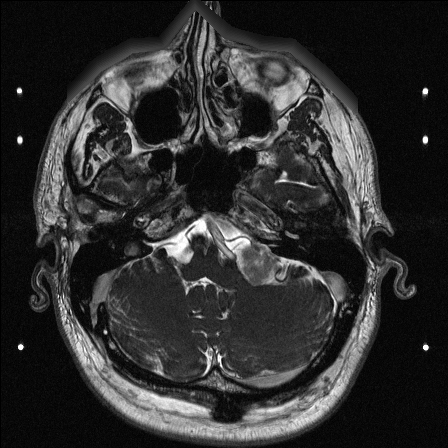
Stereotactic planning MRI (1.5 T), axial, 51-year-old male patient. Standard radiological display.
Slice 32 of 80, CISS (1.5 mm spacing, numbered from below).
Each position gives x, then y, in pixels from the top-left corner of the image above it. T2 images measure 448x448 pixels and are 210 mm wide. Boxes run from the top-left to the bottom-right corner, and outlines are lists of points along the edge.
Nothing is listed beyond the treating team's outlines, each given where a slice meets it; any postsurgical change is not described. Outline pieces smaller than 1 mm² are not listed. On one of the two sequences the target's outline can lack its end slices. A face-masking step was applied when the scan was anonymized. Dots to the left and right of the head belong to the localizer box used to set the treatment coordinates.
Vestibular schwannoma (acoustic neuroma) on the left, box (x1=237 y1=241 x2=278 y2=286). On this slice it is 22 mm along its longest axis and 18 mm across. Compared with the bright fluid it appears gray.
Left cochlea: box (x1=286 y1=231 x2=294 y2=238).
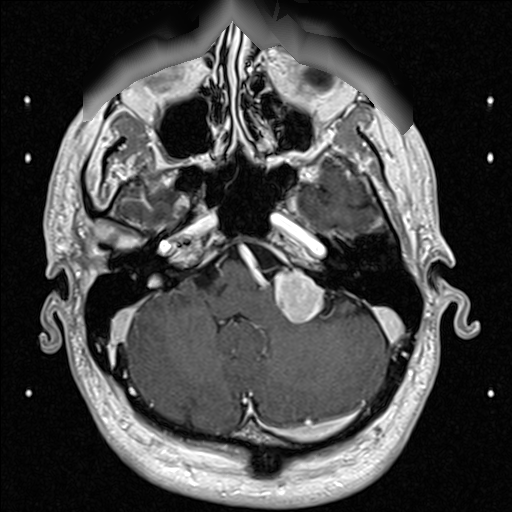
The matching contrast-enhanced T1-weighted 3D gradient-echo slice (34 of 120).
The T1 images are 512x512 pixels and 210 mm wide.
The tumor on this image: box (x1=274 y1=271 x2=323 y2=323). On this slice it is 24 mm along its longest axis and 19 mm across. The lesion enhances fairly homogeneously.
Left cochlea: box (x1=330 y1=260 x2=340 y2=269).
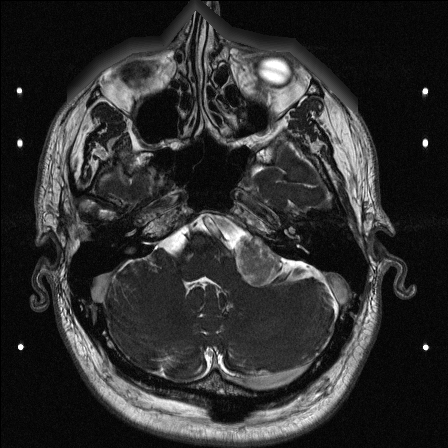
Slice 33 of 80, CISS.
The tumor on this image: box (x1=235 y1=237 x2=280 y2=287). On this slice it is 25 mm along its longest axis and 20 mm across. It is darker than the cerebrospinal fluid.
Left cochlea: 2 parts, box (x1=289 y1=227 x2=295 y2=233); box (x1=284 y1=230 x2=293 y2=238).
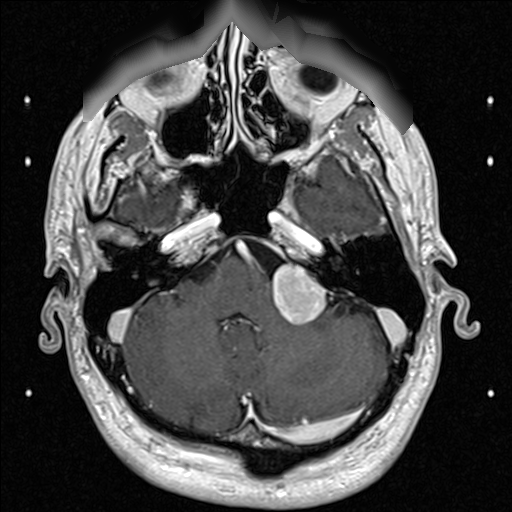
The matching contrast-enhanced T1-weighted 3D gradient-echo slice (35 of 120).
The tumor on this image: box (x1=273 y1=264 x2=326 y2=325). On this slice it is 26 mm along its longest axis and 20 mm across.
Left cochlea: 2 parts, box (x1=335 y1=255 x2=342 y2=263); box (x1=329 y1=258 x2=334 y2=265).
These levels pass through the lower part of a left vestibular schwannoma (acoustic neuroma) that spans 26 mm from bottom to top.
At their closest over all slices, the outlines of the tumor and the cochlea are 2.4 mm apart.